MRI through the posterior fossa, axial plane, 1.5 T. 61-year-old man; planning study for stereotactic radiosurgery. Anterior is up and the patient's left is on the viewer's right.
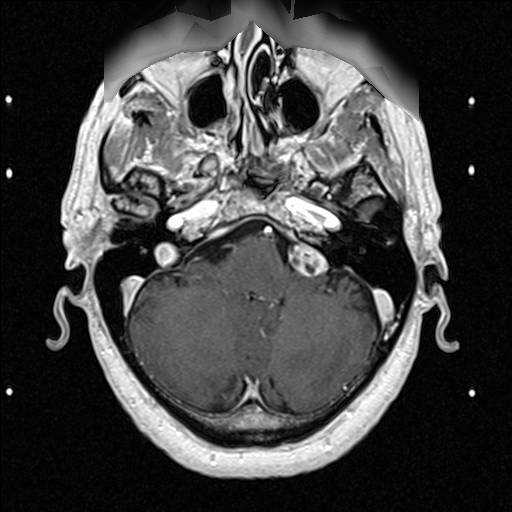
Contrast-enhanced T1-weighted image, slice 39/120 from the bottom; slice spacing 1.5 mm.
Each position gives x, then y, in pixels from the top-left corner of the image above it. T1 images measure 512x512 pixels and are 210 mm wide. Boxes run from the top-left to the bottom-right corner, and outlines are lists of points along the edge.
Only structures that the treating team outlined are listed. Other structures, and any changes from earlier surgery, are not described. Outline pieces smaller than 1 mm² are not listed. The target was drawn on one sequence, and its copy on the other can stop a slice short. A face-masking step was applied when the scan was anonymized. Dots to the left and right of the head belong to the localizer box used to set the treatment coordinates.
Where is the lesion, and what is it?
Vestibular schwannoma on the left, box (x1=288 y1=243 x2=328 y2=278). On this slice it is 18 mm along its longest axis and 12 mm across. It enhances unevenly, with darker areas inside.
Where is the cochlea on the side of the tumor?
Cochlea on the left, 2 parts, box (x1=341 y1=234 x2=350 y2=243); box (x1=337 y1=233 x2=341 y2=240).
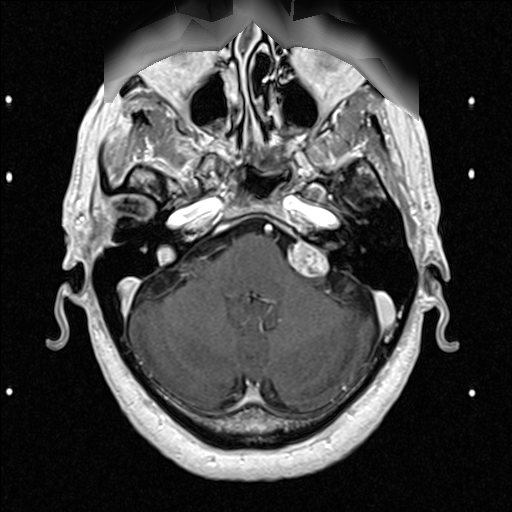
Contrast-enhanced T1-weighted, one slice higher (40/120).
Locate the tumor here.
Schwannoma, box (x1=287 y1=240 x2=329 y2=278). On this slice it is 19 mm along its longest axis and 13 mm across. The lesion enhances.
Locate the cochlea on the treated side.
Cochlea on the left, 2 parts, box (x1=341 y1=232 x2=347 y2=238); box (x1=335 y1=232 x2=340 y2=238).
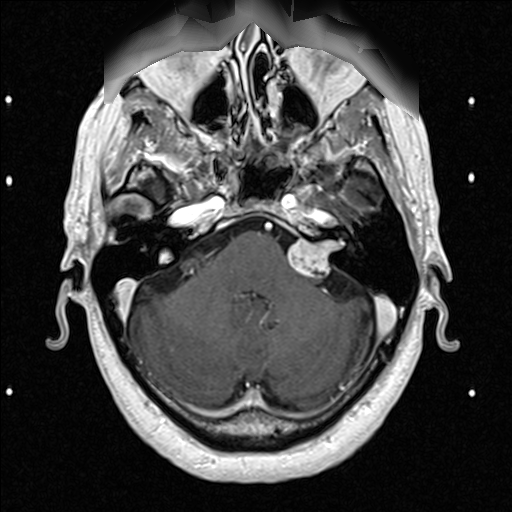
Contrast-enhanced T1-weighted, one slice higher (41/120).
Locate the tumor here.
Schwannoma, box (x1=286 y1=237 x2=341 y2=279). On this slice it is 23 mm along its longest axis and 18 mm across. It enhances and is brighter than brain.
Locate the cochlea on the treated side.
Cochlea on the left, 2 parts, box (x1=341 y1=230 x2=349 y2=240); box (x1=335 y1=231 x2=339 y2=236).
These levels pass through the lower part of a left vestibular schwannoma that spans 15 mm from bottom to top.
The shortest distance from the tumor to the cochlea, over all slices, is 1.2 mm.